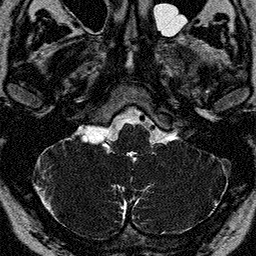
Routine MRI of the internal auditory meatuses and cerebellopontine angles, axial plane, 1 T, man. The patient's left is on the viewer's right.
Thin-slice T2-weighted image, slice 5/40 from the bottom; slice spacing 0.8 mm.
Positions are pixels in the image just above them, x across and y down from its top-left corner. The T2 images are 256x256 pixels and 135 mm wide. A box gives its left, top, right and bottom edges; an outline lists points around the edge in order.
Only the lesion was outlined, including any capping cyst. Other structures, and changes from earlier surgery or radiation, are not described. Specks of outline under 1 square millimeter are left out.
Right vestibular schwannoma (acoustic neuroma): outline [110,131], [104,127], [97,126], [97,125], [83,126], [83,129], [80,132], [80,139], [82,140], [83,144], [86,144], [86,143], [91,143], [91,144], [100,143], [100,144], [102,144], [108,138], [108,135], [110,134]. It measures 16 x 12 mm on this slice (longest diameter and the width at right angles to it).
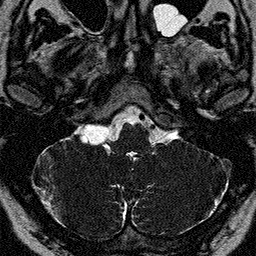
Slice 6 of 40, 0.8 mm higher.
Tumor: outline [78,134], [79,141], [81,142], [81,144], [84,145], [93,144], [98,146], [107,139], [107,137], [110,135], [110,130], [108,129], [108,127], [102,125], [85,125], [82,127], [80,133]. It measures 17 x 13 mm on this slice (longest diameter and the width at right angles to it).
These levels pass through the lower part of a right vestibular schwannoma (acoustic neuroma) that spans 28 mm from bottom to top.